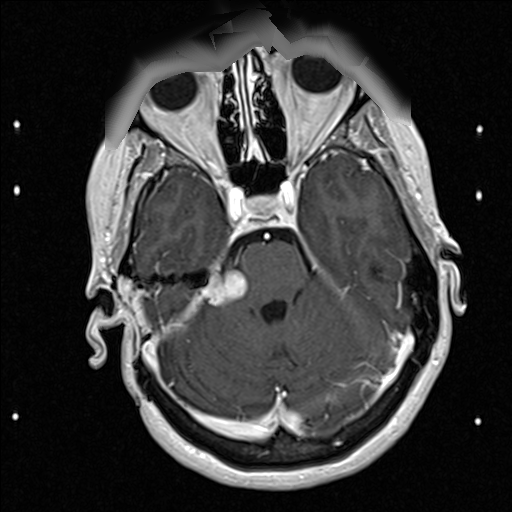
MRI through the posterior fossa, axial plane, 1.5 T. 54-year-old woman; planning study for stereotactic radiosurgery. Anterior is up and the patient's left is on the viewer's right.
Contrast-enhanced T1-weighted 3D gradient-echo image, slice 41/120 from the bottom; slice spacing 1.5 mm.
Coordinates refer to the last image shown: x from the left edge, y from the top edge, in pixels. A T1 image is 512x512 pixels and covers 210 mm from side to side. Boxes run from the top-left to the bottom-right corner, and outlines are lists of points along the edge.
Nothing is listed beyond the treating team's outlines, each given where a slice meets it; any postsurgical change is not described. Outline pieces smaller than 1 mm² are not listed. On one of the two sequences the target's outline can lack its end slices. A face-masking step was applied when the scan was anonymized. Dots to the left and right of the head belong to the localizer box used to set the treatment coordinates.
On the patient's right side there is a vestibular schwannoma: outline (x=205, y=294), (x=210, y=281), (x=215, y=275), (x=220, y=276), (x=223, y=282), (x=224, y=282), (x=227, y=272), (x=238, y=271), (x=242, y=274), (x=246, y=281), (x=247, y=290), (x=242, y=296), (x=216, y=306), (x=209, y=303), (x=209, y=298), (x=207, y=298). Longest in-plane diameter 18 mm, perpendicular width 14 mm. It enhances strongly and fairly evenly.
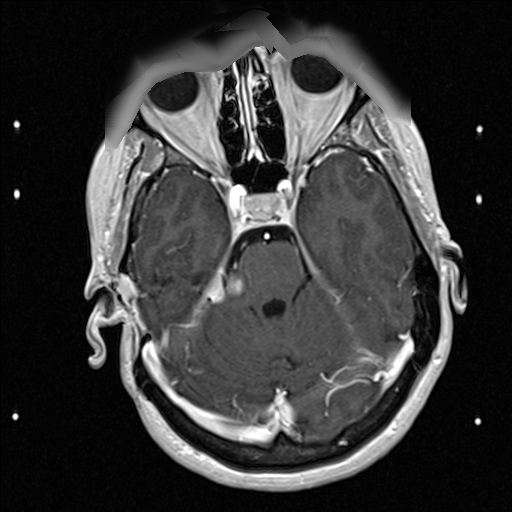
Contrast-enhanced T1-weighted 3D gradient-echo, one slice higher (42/120).
Tumor: outline (x=242, y=281), (x=242, y=288), (x=239, y=294), (x=233, y=295), (x=229, y=293), (x=225, y=296), (x=220, y=303), (x=216, y=303), (x=213, y=302), (x=211, y=298), (x=211, y=293), (x=214, y=289), (x=219, y=286), (x=227, y=287), (x=230, y=281), (x=234, y=279), (x=240, y=280). Longest in-plane diameter 15 mm, perpendicular width 8.1 mm. The lesion enhances. This slice clips the upper edge of the tumor.
These levels pass through the upper part of the tumor, which is 22 mm tall in all.